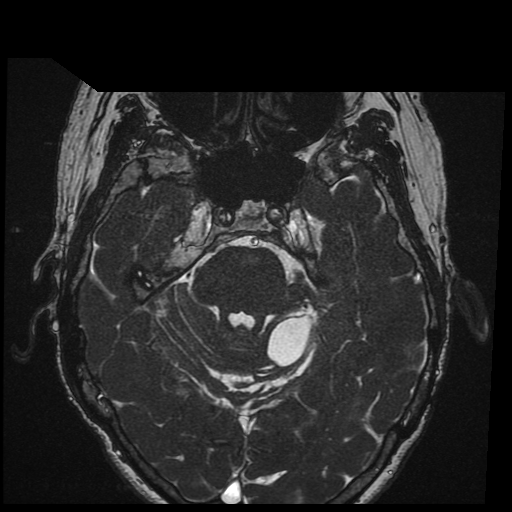
Routine MRI of the internal auditory meatuses and cerebellopontine angles, axial plane, 1.5 T, female patient. The patient's left is on the viewer's right.
Heavily T2-weighted 3D FIESTA, slice 58 of 72 (counted upward, 0.5 mm apart).
FINDINGS:
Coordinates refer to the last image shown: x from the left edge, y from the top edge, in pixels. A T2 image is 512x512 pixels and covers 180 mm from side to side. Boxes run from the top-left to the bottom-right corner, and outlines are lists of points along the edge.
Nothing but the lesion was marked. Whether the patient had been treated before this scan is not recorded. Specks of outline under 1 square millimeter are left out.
There is a left-sided vestibular schwannoma, 2 parts, outline (312, 307), (308, 307), (306, 310), (294, 310), (278, 323), (270, 335), (268, 356), (278, 364), (287, 365), (301, 355), (305, 342), (317, 323), (318, 312); outline (298, 271), (296, 273), (296, 279), (291, 282), (291, 284), (289, 286), (289, 289), (288, 289), (289, 296), (293, 300), (301, 301), (301, 302), (303, 302), (307, 299), (313, 299), (314, 292), (306, 283), (305, 276), (304, 276), (303, 272).
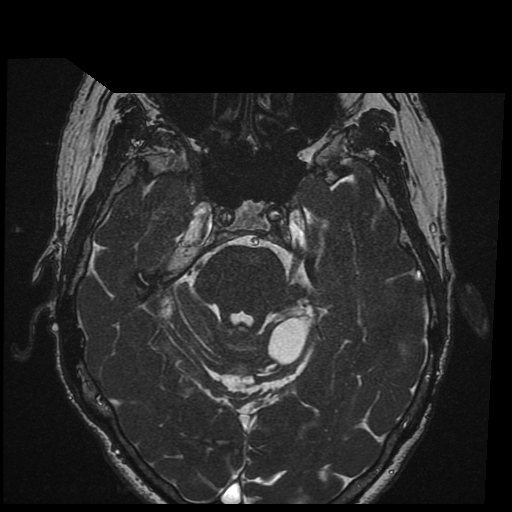
Slice 60 of 72.
The tumor on this image: 2 parts, outline (310, 314), (304, 313), (288, 318), (273, 330), (269, 345), (269, 355), (280, 363), (290, 363), (297, 358), (312, 324), (312, 317); outline (287, 289), (287, 292), (288, 292), (289, 296), (295, 300), (300, 300), (300, 299), (303, 299), (308, 296), (308, 290), (303, 289), (299, 284), (291, 284).
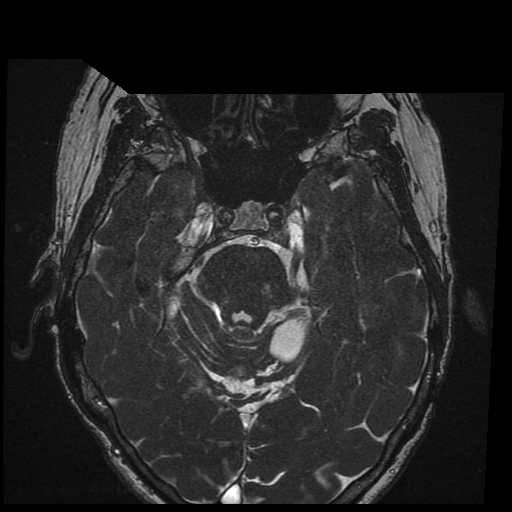
Slice 62 of 72.
The tumor on this image: 2 parts, outline (299, 319), (291, 320), (290, 322), (284, 323), (277, 327), (271, 341), (271, 351), (277, 356), (280, 356), (284, 359), (293, 359), (299, 352), (300, 347), (306, 337), (304, 323); box [289, 285, 308, 299].
IMPRESSION:
These levels pass through the upper part of the tumor, which is 30 mm tall in all.